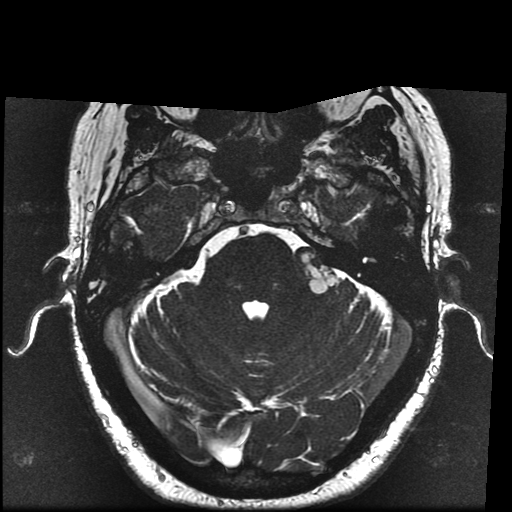
Axial 1.5 T MRI through the temporal bones and posterior fossa of a female patient; standard radiological display.
High-resolution T2-weighted (FIESTA) image, slice 35/64 from the bottom; slice spacing 0.5 mm.
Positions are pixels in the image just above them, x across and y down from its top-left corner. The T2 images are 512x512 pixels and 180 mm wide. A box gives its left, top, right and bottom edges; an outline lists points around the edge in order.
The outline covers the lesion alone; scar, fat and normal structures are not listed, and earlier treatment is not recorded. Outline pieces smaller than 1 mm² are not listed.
There is a left-sided vestibular schwannoma (acoustic neuroma), outline (300, 246), (295, 252), (295, 268), (297, 273), (305, 282), (311, 293), (315, 295), (324, 295), (336, 286), (336, 276), (332, 269), (324, 262), (321, 254), (311, 246). Longest in-plane diameter 19 mm, perpendicular width 12 mm.
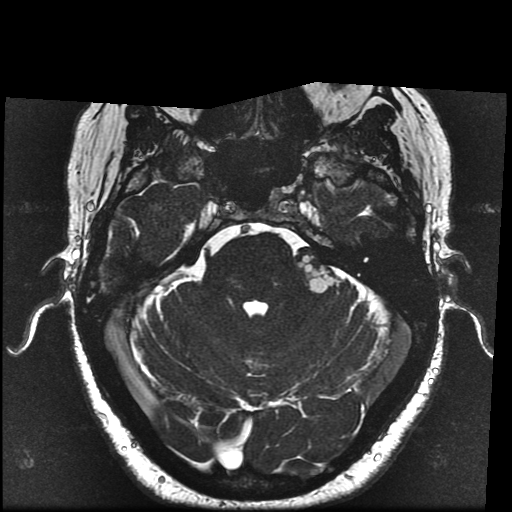
Slice 37 of 64, 1 mm higher.
The tumor on this image: outline (301, 247), (295, 255), (295, 267), (299, 271), (299, 276), (310, 293), (323, 294), (328, 291), (334, 283), (334, 270), (327, 266), (317, 256), (313, 248). Longest in-plane diameter 18 mm, perpendicular width 12 mm.
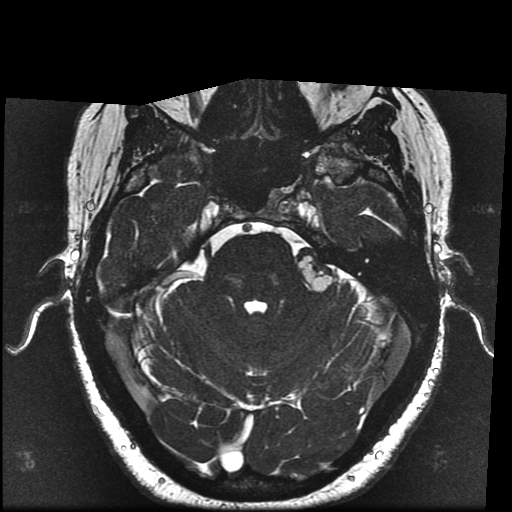
Slice 39 of 64, 1 mm higher.
The tumor on this image: outline (302, 248), (297, 254), (298, 274), (301, 276), (301, 279), (305, 282), (305, 284), (315, 291), (325, 291), (336, 281), (336, 277), (333, 275), (329, 267), (323, 266), (319, 263), (313, 249). Longest in-plane diameter 17 mm, perpendicular width 11 mm.
These levels pass through the upper part of the tumor, which is 22 mm tall in all.